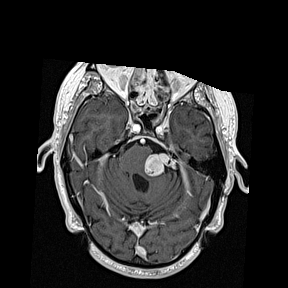
Routine clinical MRI of the inner ear region (axial, 1.5 T), male patient; right side of the patient on the left.
Slice 41 of 120, post-gadolinium T1-weighted (1.5 mm spacing, numbered from below).
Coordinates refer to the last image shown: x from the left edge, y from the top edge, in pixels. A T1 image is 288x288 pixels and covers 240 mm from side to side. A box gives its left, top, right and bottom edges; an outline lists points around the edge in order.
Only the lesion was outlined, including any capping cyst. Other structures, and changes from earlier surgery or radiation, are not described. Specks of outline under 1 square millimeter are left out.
There is a left-sided acoustic neuroma (vestibular schwannoma), box (x1=144 y1=153 x2=177 y2=177). It measures 28 x 20 mm on this slice (longest diameter and the width at right angles to it). It is bright after contrast.
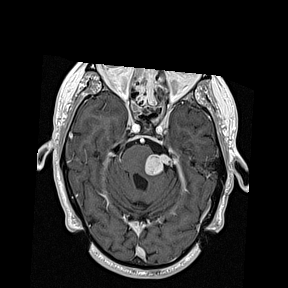
1.5 mm higher: slice 42/120.
The tumor on this image: box (x1=145 y1=153 x2=173 y2=177). It measures 25 x 19 mm on this slice (longest diameter and the width at right angles to it). The lesion enhances.
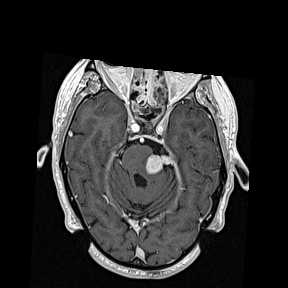
1.5 mm higher: slice 43/120.
The tumor on this image: box (x1=146 y1=154 x2=173 y2=175). It measures 26 x 17 mm on this slice (longest diameter and the width at right angles to it). The lesion enhances.
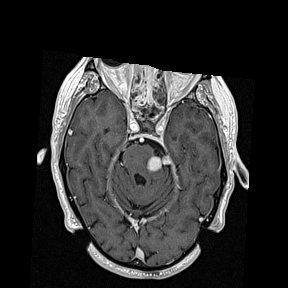
1.5 mm higher: slice 44/120.
The tumor on this image: box (x1=147 y1=155 x2=171 y2=172). It measures 21 x 14 mm on this slice (longest diameter and the width at right angles to it).
These levels pass through the upper part of the tumor, which is 30 mm tall in all.